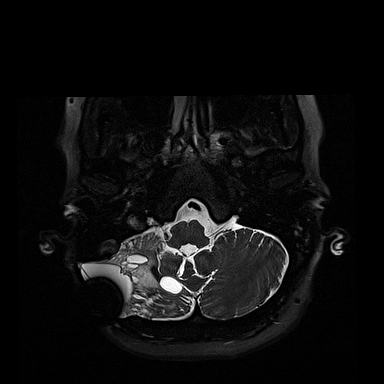
Routine clinical MRI of the inner ear region (axial, 3 T), woman; right side of the patient on the left.
Heavily T2-weighted image, slice 11/60 from the bottom; slice spacing 0.5 mm.
FINDINGS:
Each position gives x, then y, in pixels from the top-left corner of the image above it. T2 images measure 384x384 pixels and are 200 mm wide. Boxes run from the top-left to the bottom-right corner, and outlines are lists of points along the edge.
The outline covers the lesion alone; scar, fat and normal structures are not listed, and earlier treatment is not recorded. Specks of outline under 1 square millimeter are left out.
There is a right-sided acoustic neuroma (vestibular schwannoma), box [159, 224, 163, 227]. On this slice it is 2.2 mm along its longest axis and 2 mm across. This is the lowest slice with a tumor outline.
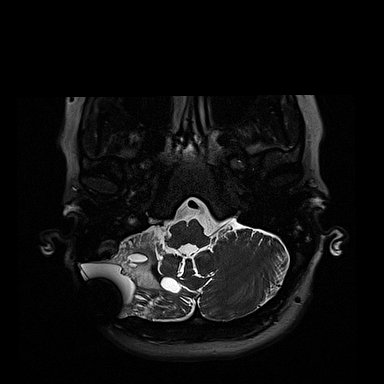
Slice 13 of 60.
The tumor on this image: box [157, 221, 165, 225]. On this slice it is 4.6 mm along its longest axis and 2 mm across.
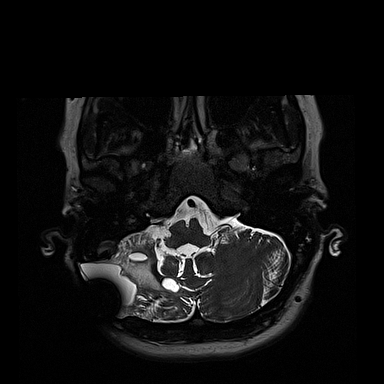
Slice 15 of 60.
The tumor on this image: box [157, 221, 164, 226]. On this slice it is 3.9 mm along its longest axis and 2.7 mm across.
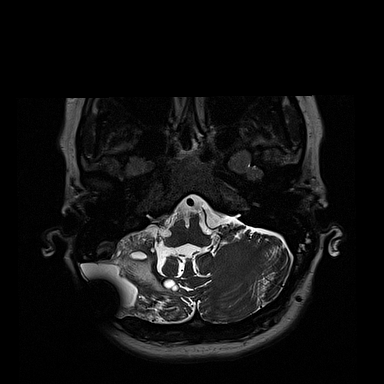
Slice 17 of 60.
The tumor on this image: box [159, 220, 166, 227]. On this slice it is 4.7 mm along its longest axis and 4 mm across.
IMPRESSION:
These levels pass through the lower part of a right acoustic neuroma (vestibular schwannoma) that spans 20 mm from bottom to top.